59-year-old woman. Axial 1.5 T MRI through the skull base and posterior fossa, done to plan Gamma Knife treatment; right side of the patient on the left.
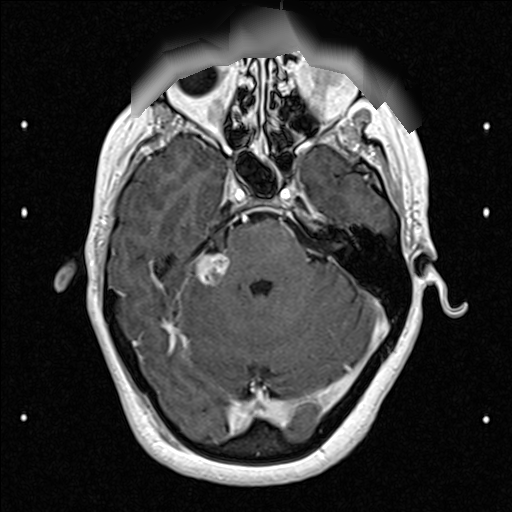
Post-gadolinium T1-weighted image, slice 46/120 from the bottom; slice spacing 1.5 mm.
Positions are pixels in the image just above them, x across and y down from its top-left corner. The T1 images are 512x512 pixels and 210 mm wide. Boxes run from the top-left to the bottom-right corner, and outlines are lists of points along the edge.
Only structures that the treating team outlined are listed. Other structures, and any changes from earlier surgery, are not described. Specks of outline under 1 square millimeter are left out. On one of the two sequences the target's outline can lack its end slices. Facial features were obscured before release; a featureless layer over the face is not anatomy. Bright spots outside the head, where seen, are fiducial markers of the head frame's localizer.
There is a right-sided acoustic neuroma (vestibular schwannoma), outline (227, 256), (230, 260), (229, 266), (225, 275), (215, 287), (208, 286), (202, 283), (196, 277), (193, 270), (194, 265), (200, 255), (222, 253). On this slice it is 16 mm along its longest axis and 14 mm across. Enhancement is heterogeneous, with some poorly enhancing parts.
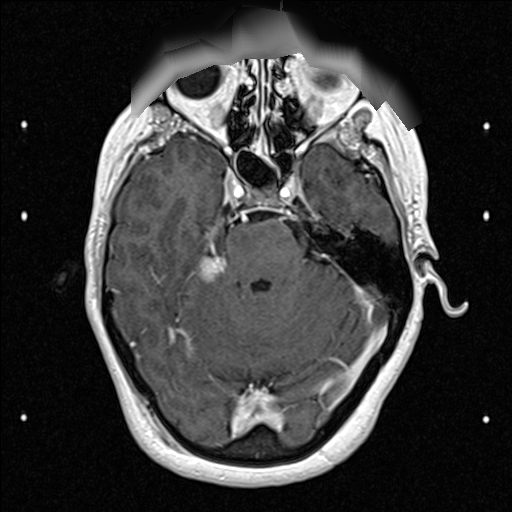
Post-gadolinium T1-weighted, one slice higher (47/120).
Tumor: outline (197, 276), (197, 268), (199, 260), (203, 257), (216, 255), (223, 257), (226, 261), (226, 268), (224, 271), (210, 284), (205, 284), (202, 282). On this slice it is 14 mm along its longest axis and 11 mm across. It enhances and is brighter than brain.
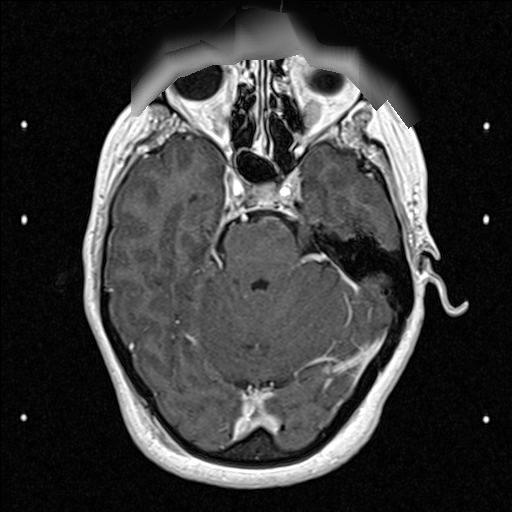
Post-gadolinium T1-weighted, one slice higher (48/120).
Tumor: box [208, 266, 214, 271]. On this slice it is 3.1 mm along its longest axis and 2 mm across. The tumor's outline ends on this slice.
These levels pass through the upper part of a right acoustic neuroma (vestibular schwannoma) that spans 16 mm from bottom to top.